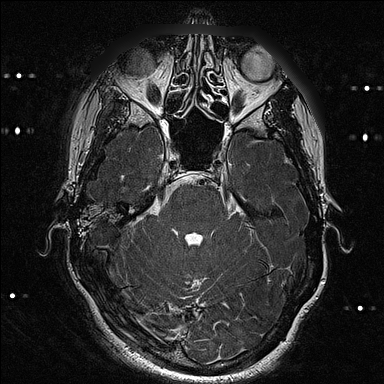
Stereotactic planning MRI (1.5 T), axial, 57-year-old woman. Standard radiological display.
High-resolution T2-weighted, slice 14 of 20 (counted upward, 1.5 mm apart).
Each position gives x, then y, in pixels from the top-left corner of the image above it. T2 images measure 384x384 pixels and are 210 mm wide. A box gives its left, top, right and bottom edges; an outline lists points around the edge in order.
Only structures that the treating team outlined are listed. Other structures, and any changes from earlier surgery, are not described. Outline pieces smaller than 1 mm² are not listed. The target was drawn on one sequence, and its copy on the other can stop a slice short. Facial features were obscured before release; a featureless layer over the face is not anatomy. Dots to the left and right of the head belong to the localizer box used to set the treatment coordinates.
There is a right-sided acoustic neuroma (vestibular schwannoma), outline [128,191], [124,193], [119,192], [117,185], [114,182], [115,179], [119,177], [124,179], [124,183], [128,186]. On this slice it is 9.8 mm along its longest axis and 6.6 mm across. It is darker than the cerebrospinal fluid.
This level passes through the upper part of the tumor, which is 14 mm tall in all.